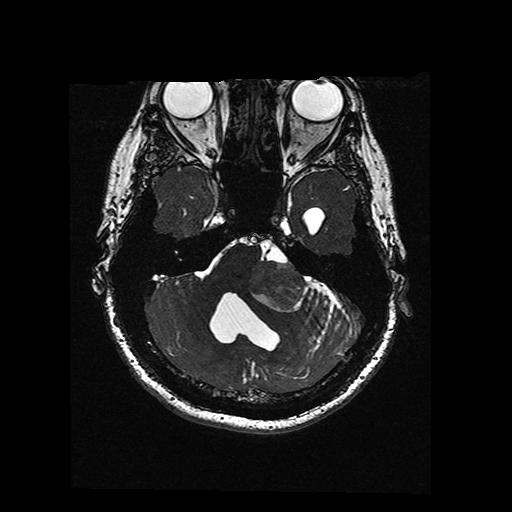
Routine MRI of the internal auditory meatuses and cerebellopontine angles, axial plane, 1.5 T, male patient. The patient's left is on the viewer's right.
High-resolution T2-weighted (FIESTA) image, slice 73/144 from the bottom; slice spacing 0.4 mm.
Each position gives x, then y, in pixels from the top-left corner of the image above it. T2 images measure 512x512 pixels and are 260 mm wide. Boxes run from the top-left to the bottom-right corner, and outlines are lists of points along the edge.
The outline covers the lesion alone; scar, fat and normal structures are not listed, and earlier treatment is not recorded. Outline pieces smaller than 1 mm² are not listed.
Left vestibular schwannoma: box (x1=248 y1=260 x2=306 y2=312). It measures 31 x 27 mm on this slice (longest diameter and the width at right angles to it). Its signal is lower than that of CSF on this sequence.
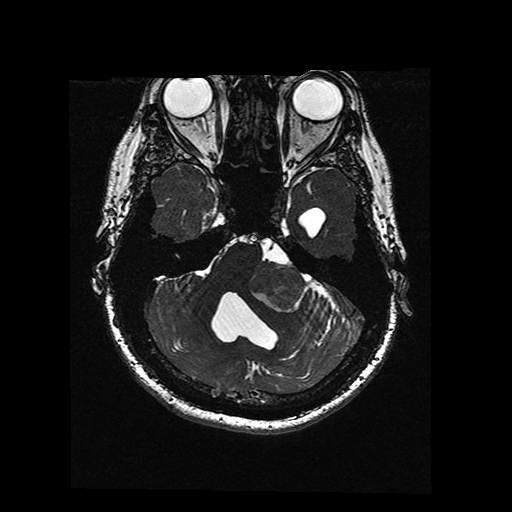
Slice 76 of 144.
Schwannoma, box (x1=249 y1=261 x2=305 y2=313). It measures 31 x 26 mm on this slice (longest diameter and the width at right angles to it). Compared with the bright fluid it appears gray.
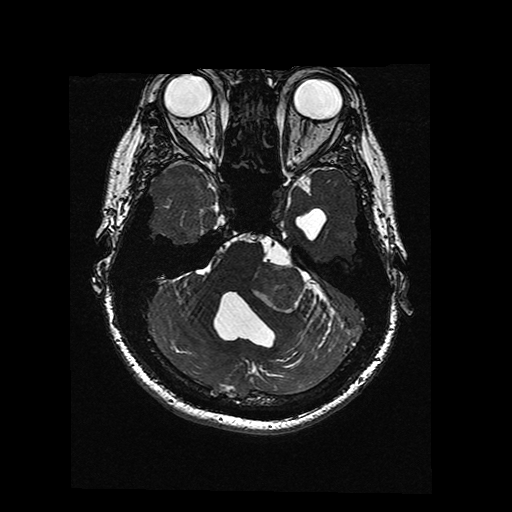
Slice 79 of 144.
Schwannoma, box (x1=251 y1=261 x2=304 y2=314). It measures 30 x 26 mm on this slice (longest diameter and the width at right angles to it). Its signal is lower than that of CSF on this sequence.
These levels pass through the middle part of the tumor, which is 32 mm tall in all.